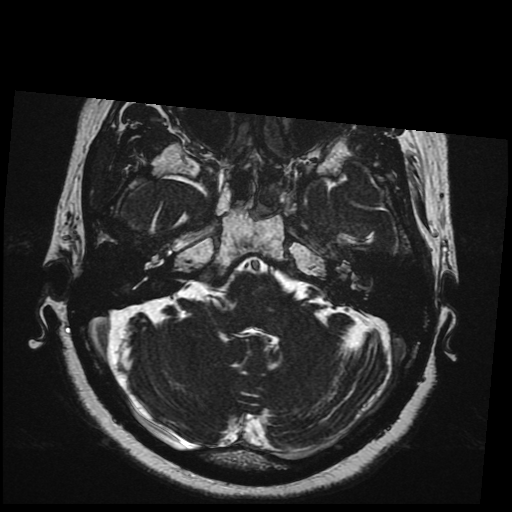
Axial MRI of the internal auditory canals at 1.5 T in a woman, from routine clinical care. The patient's right is on the left of the image.
High-resolution T2-weighted (FIESTA) image, slice 31/64 from the bottom; slice spacing 0.5 mm.
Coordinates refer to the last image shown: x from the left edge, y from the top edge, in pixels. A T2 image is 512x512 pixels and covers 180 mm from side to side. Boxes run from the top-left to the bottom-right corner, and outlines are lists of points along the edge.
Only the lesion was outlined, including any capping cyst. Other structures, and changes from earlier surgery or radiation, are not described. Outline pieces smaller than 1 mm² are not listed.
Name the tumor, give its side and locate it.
There is a left-sided vestibular schwannoma, 2 parts, box {"left": 309, "top": 285, "right": 320, "bottom": 299}; box {"left": 332, "top": 278, "right": 342, "bottom": 285}. The tumor's outline begins on this slice and continues upward.
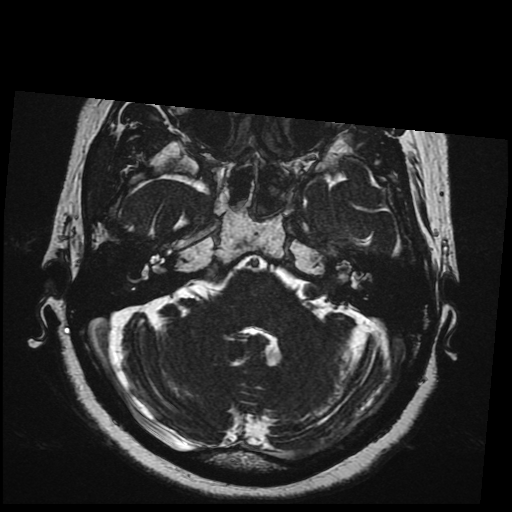
1 mm higher: slice 33/64.
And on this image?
Tumor: box {"left": 305, "top": 276, "right": 343, "bottom": 299}. It measures 14 x 6.4 mm on this slice (longest diameter and the width at right angles to it). It is darker than the cerebrospinal fluid.
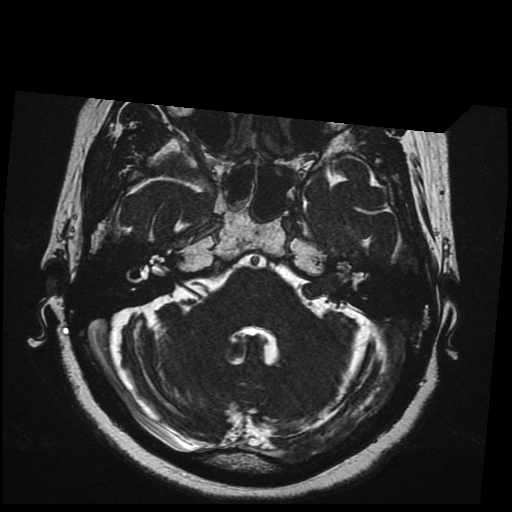
1 mm higher: slice 35/64.
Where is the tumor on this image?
Tumor: box {"left": 303, "top": 274, "right": 345, "bottom": 300}. It measures 15 x 7.5 mm on this slice (longest diameter and the width at right angles to it). Its signal is lower than that of CSF on this sequence.
These levels pass through the lower part of the tumor, which is 7 mm tall in all.